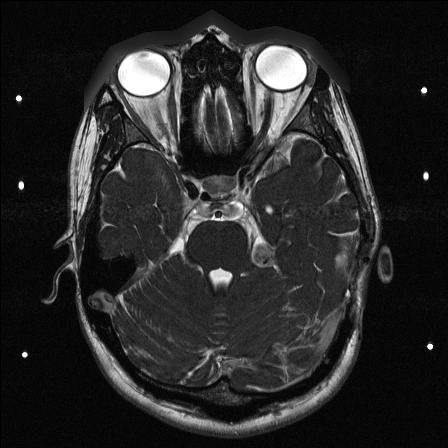
Axial MRI of the head at 1.5 T in a 31-year-old woman, acquired for Gamma Knife radiosurgery planning. The patient's right is on the left of the image.
Thin-slice T2-weighted CISS, slice 33 of 80 (counted upward, 1.5 mm apart).
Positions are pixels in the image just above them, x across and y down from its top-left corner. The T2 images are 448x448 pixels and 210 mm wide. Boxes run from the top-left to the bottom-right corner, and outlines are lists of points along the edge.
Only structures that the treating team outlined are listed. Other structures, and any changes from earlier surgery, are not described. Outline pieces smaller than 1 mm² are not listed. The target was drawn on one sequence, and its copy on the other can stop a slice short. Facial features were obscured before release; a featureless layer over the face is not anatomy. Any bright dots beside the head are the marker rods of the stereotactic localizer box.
On the patient's left side there is a vestibular schwannoma: outline (x=276, y=265), (x=273, y=267), (x=259, y=267), (x=255, y=265), (x=252, y=259), (x=254, y=251), (x=257, y=247), (x=262, y=245), (x=268, y=247), (x=271, y=249), (x=277, y=261). It measures 12 x 10 mm on this slice (longest diameter and the width at right angles to it). Compared with the bright fluid it appears gray.
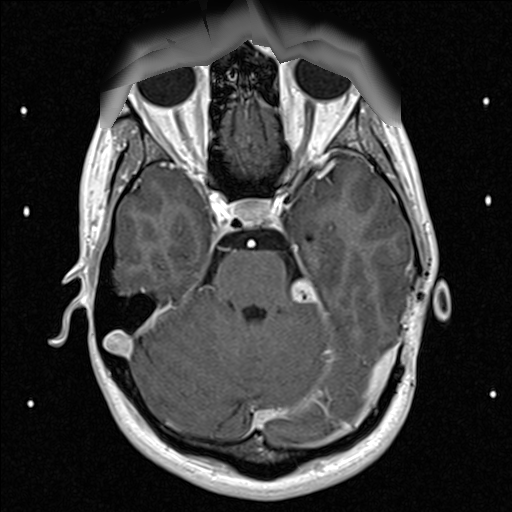
Nearly the same level, contrast-enhanced T1-weighted, slice 42/120.
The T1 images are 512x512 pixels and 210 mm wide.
Schwannoma, outline (x=317, y=301), (x=315, y=303), (x=298, y=302), (x=294, y=300), (x=292, y=294), (x=293, y=285), (x=297, y=281), (x=303, y=279), (x=310, y=281), (x=318, y=297). It measures 12 x 10 mm on this slice (longest diameter and the width at right angles to it). The lesion enhances.
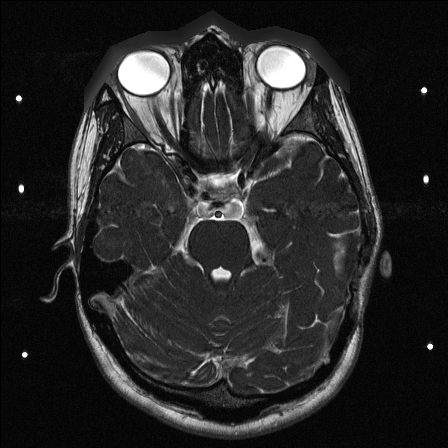
Thin-slice T2-weighted CISS, one slice higher (34/80).
Schwannoma, outline (x=272, y=266), (x=260, y=265), (x=257, y=263), (x=255, y=259), (x=256, y=251), (x=262, y=248), (x=268, y=249), (x=274, y=259), (x=274, y=263). It measures 10 x 8.4 mm on this slice (longest diameter and the width at right angles to it). It is darker than the cerebrospinal fluid.
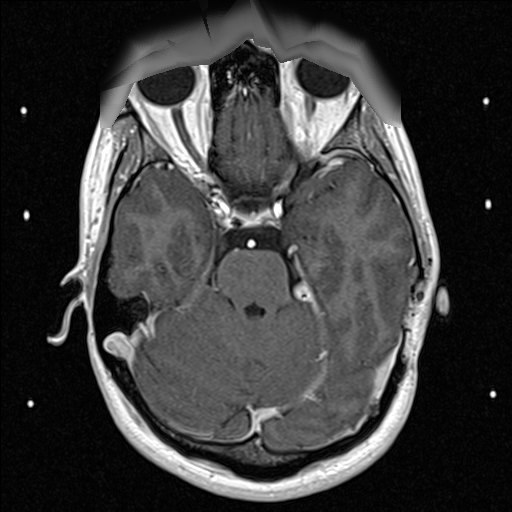
Nearly the same level, contrast-enhanced T1-weighted, slice 43/120.
Schwannoma, outline (x=294, y=286), (x=300, y=282), (x=304, y=282), (x=308, y=284), (x=314, y=295), (x=312, y=302), (x=307, y=302), (x=298, y=299), (x=294, y=294). It measures 9.9 x 7.6 mm on this slice (longest diameter and the width at right angles to it). It is bright after contrast.
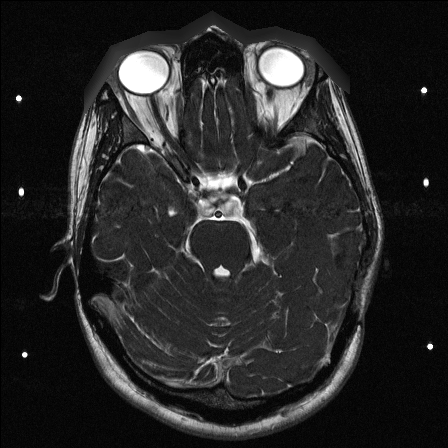
Thin-slice T2-weighted CISS, one slice higher (35/80).
Schwannoma, box x1=259, y1=253, x2=269, y2=262. It measures 5.2 x 4.3 mm on this slice (longest diameter and the width at right angles to it).
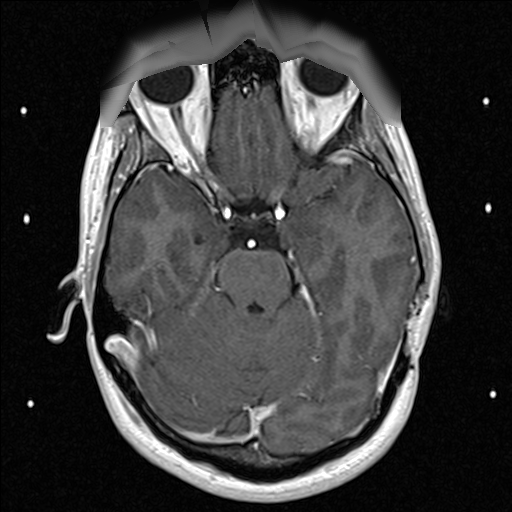
Nearly the same level, contrast-enhanced T1-weighted, slice 44/120.
Schwannoma, box x1=300, y1=290, x2=307, y2=295. It measures 3.3 x 2.5 mm on this slice (longest diameter and the width at right angles to it). It is bright after contrast. This is the highest slice with a tumor outline.
These levels pass through the upper part of the tumor, which is 24 mm tall in all.